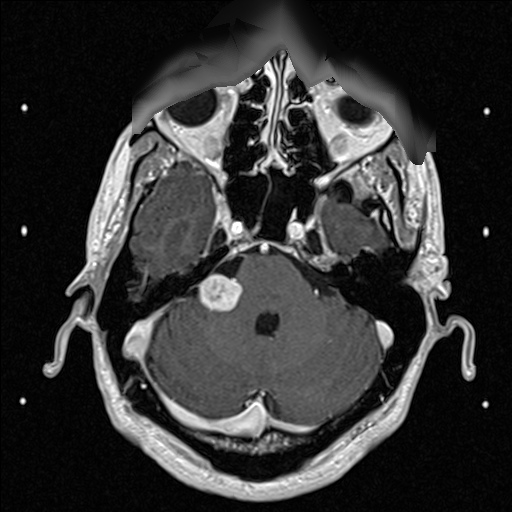
54-year-old man. Axial 1.5 T MRI through the skull base and posterior fossa, done to plan Gamma Knife treatment; right side of the patient on the left.
Slice 49 of 120, T1-weighted with contrast (1.5 mm spacing, numbered from below).
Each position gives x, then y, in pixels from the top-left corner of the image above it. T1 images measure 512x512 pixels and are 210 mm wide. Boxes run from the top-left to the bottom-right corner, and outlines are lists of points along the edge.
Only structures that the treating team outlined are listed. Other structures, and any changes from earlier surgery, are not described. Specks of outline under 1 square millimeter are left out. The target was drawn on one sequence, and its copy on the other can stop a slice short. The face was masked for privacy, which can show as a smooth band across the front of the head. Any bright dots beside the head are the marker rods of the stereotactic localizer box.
Acoustic neuroma (vestibular schwannoma) on the right, outline [209,276], [213,274], [222,275], [242,286], [242,294], [236,306], [231,310], [217,311], [208,308], [200,301], [200,287]. Longest in-plane diameter 18 mm, perpendicular width 16 mm. The lesion enhances fairly homogeneously.
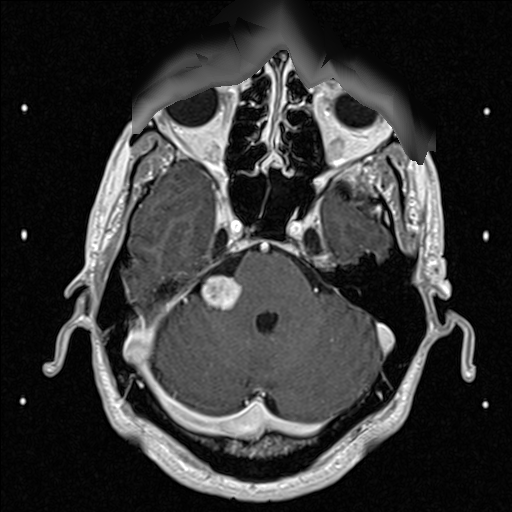
Next slice up, T1-weighted with contrast (50 of 120).
Schwannoma, outline [202,293], [203,285], [211,277], [226,277], [242,287], [239,298], [233,308], [230,310], [211,306], [204,300]. Longest in-plane diameter 17 mm, perpendicular width 14 mm. It is bright after contrast.
These levels pass through the upper part of the tumor, which is 20 mm tall in all.